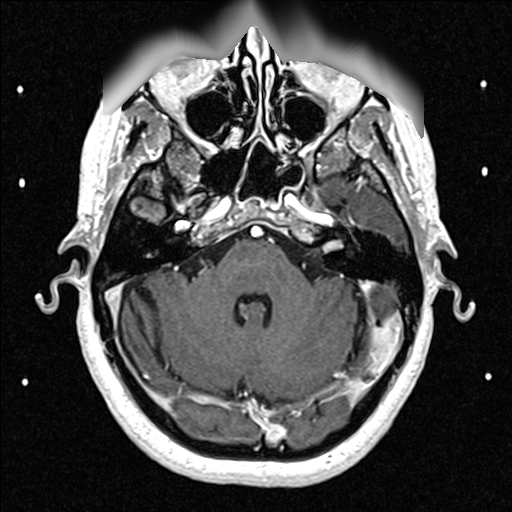
Stereotactic planning MRI (1.5 T), axial, 67-year-old woman. Standard radiological display.
Contrast-enhanced T1-weighted image, slice 42/160 from the bottom; slice spacing 1 mm.
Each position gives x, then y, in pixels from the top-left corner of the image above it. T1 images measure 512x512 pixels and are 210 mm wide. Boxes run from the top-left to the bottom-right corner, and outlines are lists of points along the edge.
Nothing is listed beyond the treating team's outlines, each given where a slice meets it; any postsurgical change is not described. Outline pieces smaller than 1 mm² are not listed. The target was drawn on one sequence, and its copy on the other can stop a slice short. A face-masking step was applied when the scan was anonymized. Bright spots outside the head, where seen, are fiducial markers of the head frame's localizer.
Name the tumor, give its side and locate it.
On the patient's left side there is an acoustic neuroma (vestibular schwannoma): outline (322, 249), (323, 246), (326, 244), (333, 241), (340, 241), (343, 245), (342, 248), (332, 250), (326, 253), (325, 252). Longest in-plane diameter 8.6 mm, perpendicular width 4.6 mm. The lesion enhances.
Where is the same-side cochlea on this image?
Cochlea on the left, box [335, 232, 348, 242].
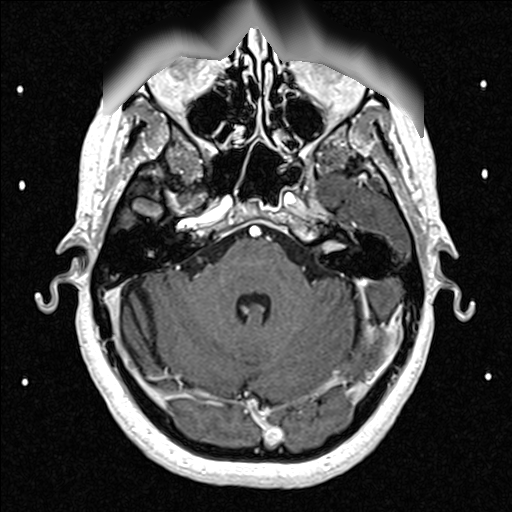
Next slice up, contrast-enhanced T1-weighted (43 of 160).
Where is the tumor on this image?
The tumor on this image: outline (344, 246), (342, 248), (327, 253), (325, 253), (322, 246), (324, 243), (329, 241), (342, 244). Longest in-plane diameter 8.9 mm, perpendicular width 5.1 mm.
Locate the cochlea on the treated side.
Cochlea on the left, box [336, 233, 347, 241].
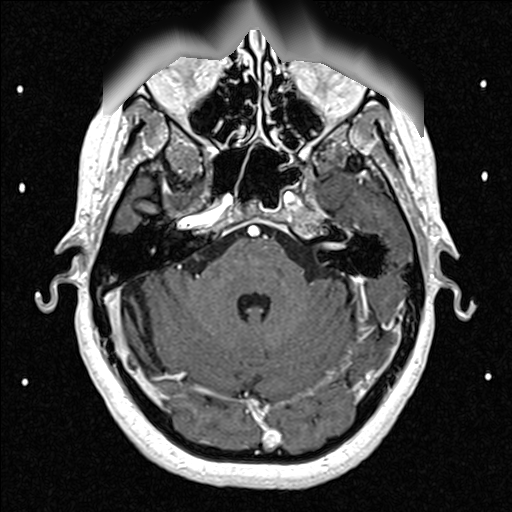
Next slice up, contrast-enhanced T1-weighted (44 of 160).
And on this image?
The tumor on this image: box [323, 242, 344, 250]. Longest in-plane diameter 8.9 mm, perpendicular width 2.8 mm. The lesion enhances.
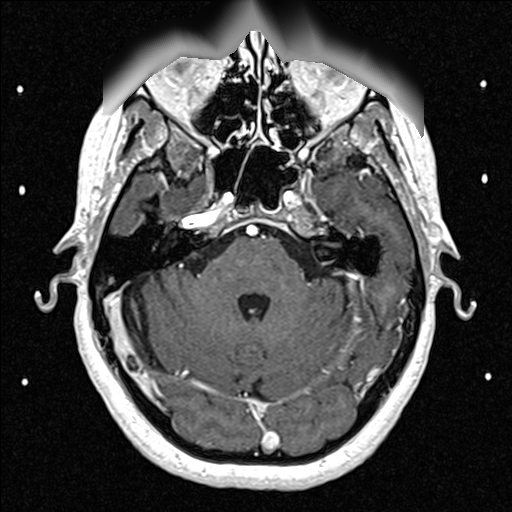
Next slice up, contrast-enhanced T1-weighted (45 of 160).
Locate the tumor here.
The tumor on this image: box [325, 243, 339, 247]. Longest in-plane diameter 5.7 mm, perpendicular width 1.4 mm. This is the highest slice with a tumor outline.
Left acoustic neuroma (vestibular schwannoma), 8.9 x 2.8 mm at its widest on T1, 5 mm craniocaudally; volume 0.09 cm³.
At its closest, the tumor reaches to within a millimeter of the cochlea.